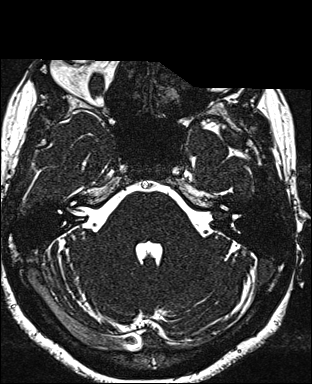
Axial 1.5 T MRI through the temporal bones and posterior fossa of a female patient; standard radiological display.
Thin-slice T2-weighted CISS image, slice 34/64 from the bottom; slice spacing 0.7 mm.
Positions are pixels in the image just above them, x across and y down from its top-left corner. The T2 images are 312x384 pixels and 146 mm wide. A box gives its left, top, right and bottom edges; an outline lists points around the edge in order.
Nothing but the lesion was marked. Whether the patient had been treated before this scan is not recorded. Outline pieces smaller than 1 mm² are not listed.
On the patient's left side there is a vestibular schwannoma: box (x1=211 y1=212 x2=232 y2=221). It measures 10 x 4.7 mm on this slice (longest diameter and the width at right angles to it).
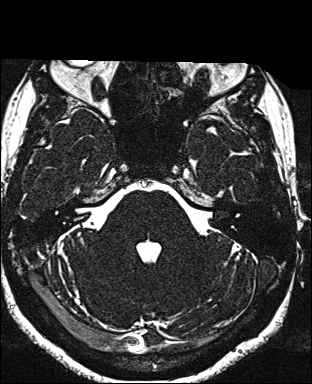
Slice 36 of 64.
The tumor on this image: box (x1=214 y1=211 x2=231 y2=220). It measures 8.2 x 4.9 mm on this slice (longest diameter and the width at right angles to it).
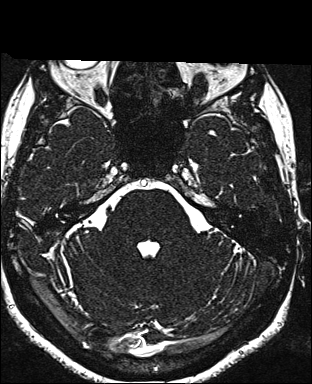
Slice 38 of 64.
The tumor on this image: box (x1=216 y1=212 x2=224 y2=216). It measures 3.9 x 2.7 mm on this slice (longest diameter and the width at right angles to it). The tumor's outline ends on this slice.
These levels pass through the upper part of a left vestibular schwannoma that spans 7 mm from bottom to top.